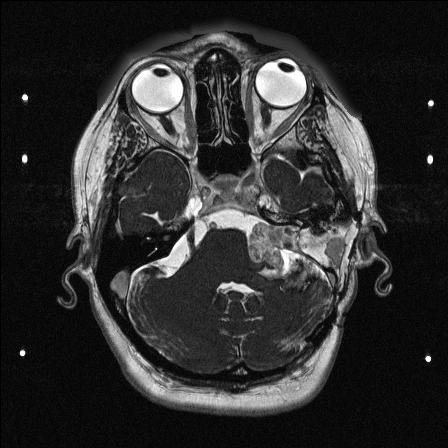
54-year-old woman. Axial 1.5 T MRI through the skull base and posterior fossa, done to plan Gamma Knife treatment; right side of the patient on the left.
CISS image, slice 30/80 from the bottom; slice spacing 1.5 mm.
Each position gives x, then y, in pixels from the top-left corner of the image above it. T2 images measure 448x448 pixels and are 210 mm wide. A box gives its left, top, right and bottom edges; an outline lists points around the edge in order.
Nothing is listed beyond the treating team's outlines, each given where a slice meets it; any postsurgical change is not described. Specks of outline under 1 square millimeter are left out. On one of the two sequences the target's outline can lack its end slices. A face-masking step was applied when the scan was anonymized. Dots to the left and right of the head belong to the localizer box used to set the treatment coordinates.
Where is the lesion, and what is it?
Left acoustic neuroma (vestibular schwannoma): outline (281,274), (270,266), (252,261), (248,253), (249,237), (253,228), (257,223), (285,228), (292,232), (296,239), (293,261). Longest in-plane diameter 26 mm, perpendicular width 23 mm.
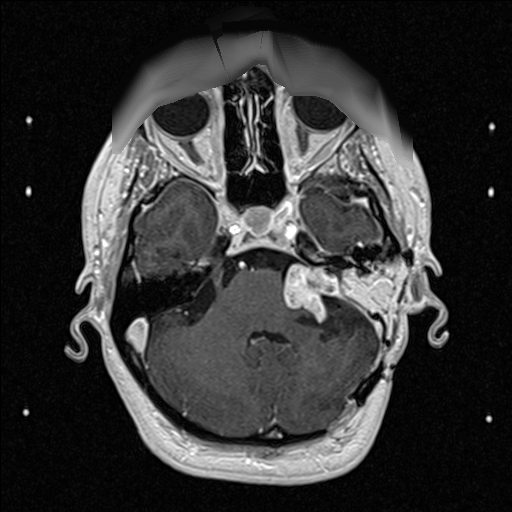
Nearly the same level, post-gadolinium T1-weighted, slice 36/120.
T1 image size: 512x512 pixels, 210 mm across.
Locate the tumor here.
The tumor on this image: outline (292,264), (321,267), (337,278), (340,290), (337,306), (321,324), (313,314), (303,308), (288,308), (284,299), (285,281). Longest in-plane diameter 27 mm, perpendicular width 24 mm. Enhancement is heterogeneous, with some poorly enhancing parts.
This level passes through the middle part of a left acoustic neuroma (vestibular schwannoma) that spans 20 mm from bottom to top.